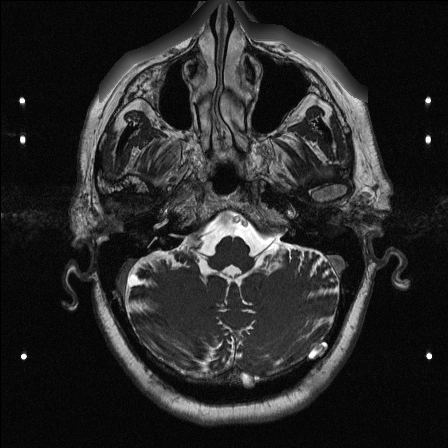
Axial MRI of the head at 1.5 T in a 76-year-old woman, acquired for Gamma Knife radiosurgery planning. The patient's right is on the left of the image.
High-resolution T2-weighted (CISS) image, slice 23/80 from the bottom; slice spacing 1.5 mm.
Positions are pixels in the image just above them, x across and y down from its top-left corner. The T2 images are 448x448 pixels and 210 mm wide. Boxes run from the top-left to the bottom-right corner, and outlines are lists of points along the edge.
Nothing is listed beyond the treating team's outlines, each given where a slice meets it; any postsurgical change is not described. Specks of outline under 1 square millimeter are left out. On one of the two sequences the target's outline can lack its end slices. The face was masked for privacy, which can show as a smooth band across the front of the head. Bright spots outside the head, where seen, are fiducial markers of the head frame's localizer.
On the patient's right side there is an acoustic neuroma (vestibular schwannoma): box [189, 237, 200, 247]. It measures 5.4 x 4.9 mm on this slice (longest diameter and the width at right angles to it).
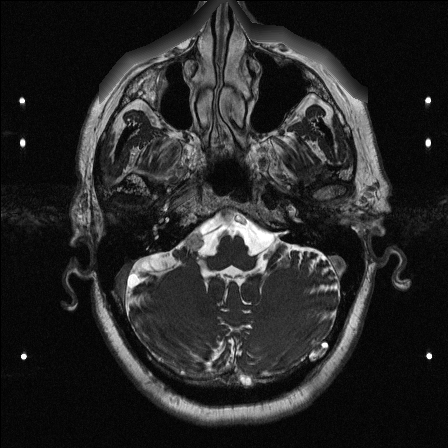
Next slice up, high-resolution T2-weighted (CISS) (24 of 80).
The tumor on this image: box [185, 233, 203, 250]. It measures 8.5 x 7.6 mm on this slice (longest diameter and the width at right angles to it). Compared with the bright fluid it appears gray.
The right cochlea: 2 parts, box [165, 217, 169, 223]; box [159, 218, 164, 223].
These levels pass through the lower part of the tumor, which is 16 mm tall in all.
At their closest over all slices, the outlines of the tumor and the cochlea are 2.4 mm apart.